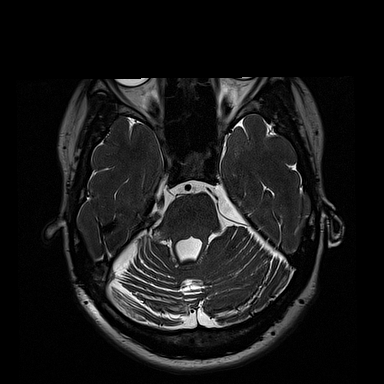
Routine clinical MRI of the inner ear region (axial, 3 T), female patient; right side of the patient on the left.
Slice 47 of 60, T2-weighted 3D SPACE (0.5 mm spacing, numbered from below).
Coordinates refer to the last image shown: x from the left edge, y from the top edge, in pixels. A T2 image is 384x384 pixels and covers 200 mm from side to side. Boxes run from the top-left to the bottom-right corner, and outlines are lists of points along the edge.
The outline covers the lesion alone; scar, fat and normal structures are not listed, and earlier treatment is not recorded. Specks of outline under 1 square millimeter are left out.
On the patient's right side there is a vestibular schwannoma: outline (158,213), (155,213), (153,218), (149,218), (147,220), (147,222), (145,223), (145,228), (146,229), (152,227), (156,223), (156,221), (158,221), (161,218), (161,216), (158,215). On this slice it is 10 mm along its longest axis and 4.8 mm across. It is darker than the cerebrospinal fluid.
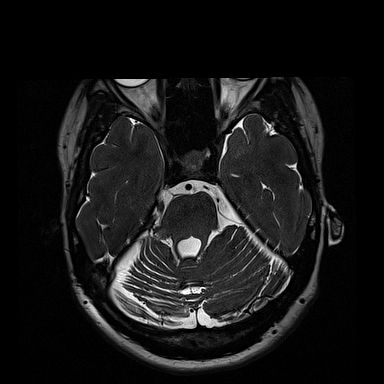
Slice 49 of 60.
Schwannoma, box (x1=153 y1=214 x2=157 y2=222). On this slice it is 4.4 mm along its longest axis and 2.9 mm across. This slice clips the upper edge of the tumor.
These levels pass through the upper part of a right vestibular schwannoma that spans 20 mm from bottom to top.